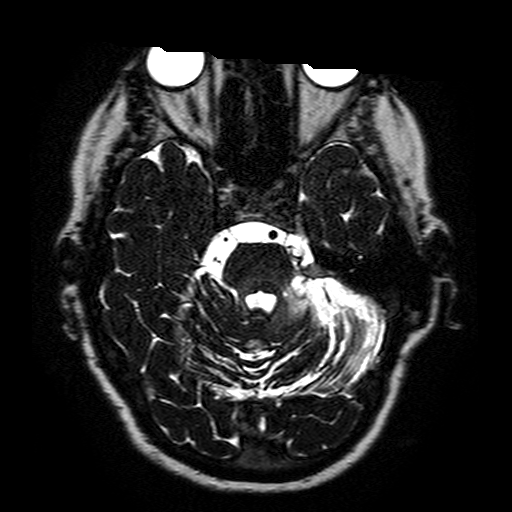
Axial MRI of the internal auditory canals at 1.5 T in a female patient, from routine clinical care. The patient's right is on the left of the image.
T2-weighted 3D DRIVE, slice 51 of 72 (counted upward, 0.6 mm apart).
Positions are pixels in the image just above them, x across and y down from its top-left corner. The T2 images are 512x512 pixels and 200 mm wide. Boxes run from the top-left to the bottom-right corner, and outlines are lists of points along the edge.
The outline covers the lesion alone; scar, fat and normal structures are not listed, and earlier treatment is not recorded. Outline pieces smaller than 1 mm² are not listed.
Acoustic neuroma (vestibular schwannoma) on the left, outline [301,271], [302,275], [307,276], [310,279], [319,279], [319,278], [323,278], [323,277], [327,276], [326,272], [323,269], [321,269], [317,264], [313,264], [313,263], [310,263], [308,266], [303,268]. Longest in-plane diameter 10 mm, perpendicular width 6.3 mm. Its signal is lower than that of CSF on this sequence.
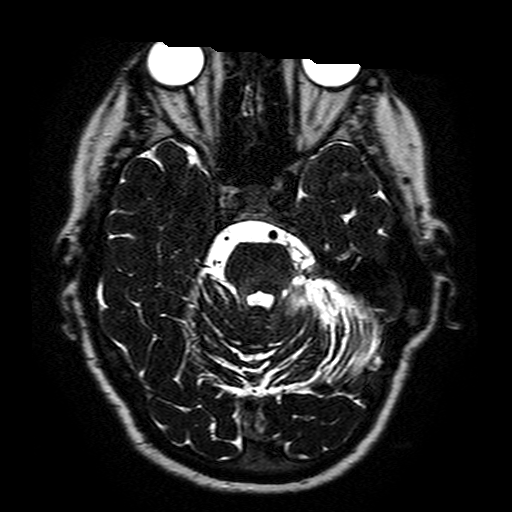
Slice 53 of 72, 1.2 mm higher.
Schwannoma, outline [303,272], [303,275], [305,275], [307,278], [310,278], [310,279], [320,278], [320,276], [322,275], [322,270], [320,269], [319,265], [317,263], [310,264]. Longest in-plane diameter 7.6 mm, perpendicular width 6.5 mm.
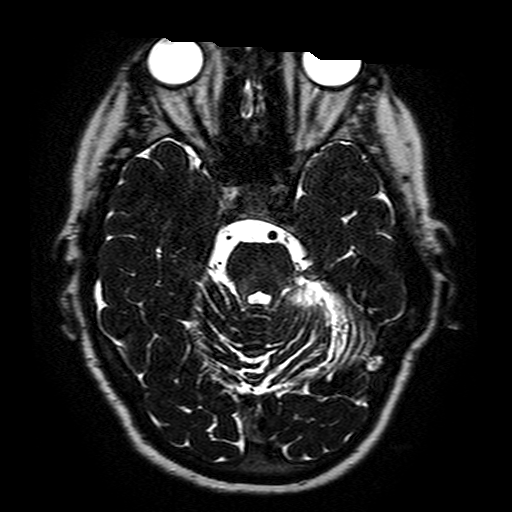
Slice 55 of 72, 1.2 mm higher.
Schwannoma, box {"left": 304, "top": 267, "right": 318, "bottom": 281}. Longest in-plane diameter 6 mm, perpendicular width 5.2 mm.
These levels pass through the upper part of the tumor, which is 19 mm tall in all.